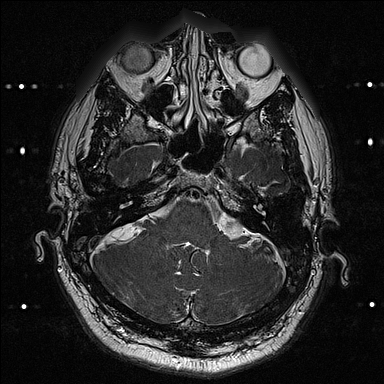
Stereotactic planning MRI (1.5 T), axial, 64-year-old man. Standard radiological display.
Slice 17 of 40, thin-slice T2-weighted TSE (1.5 mm spacing, numbered from below).
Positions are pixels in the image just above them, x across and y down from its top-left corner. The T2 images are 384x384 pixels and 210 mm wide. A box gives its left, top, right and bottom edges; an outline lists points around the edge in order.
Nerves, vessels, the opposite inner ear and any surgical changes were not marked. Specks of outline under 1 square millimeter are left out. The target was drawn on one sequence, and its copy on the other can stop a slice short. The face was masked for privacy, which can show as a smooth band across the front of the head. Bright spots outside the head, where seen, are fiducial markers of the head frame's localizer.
Vestibular schwannoma (acoustic neuroma) on the left, outline (240,236), (235,239), (230,238), (226,235), (220,223), (220,219), (224,214), (227,214), (237,219), (243,226), (243,230). On this slice it is 15 mm along its longest axis and 11 mm across.
Cochlea on the left, box (x1=253 y1=204 x2=263 y2=212).
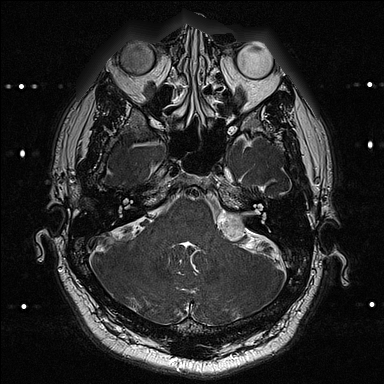
Slice 18 of 40, thin-slice T2-weighted TSE.
Tumor: outline (235,241), (231,240), (224,235), (218,222), (219,217), (223,212), (227,212), (240,214), (248,218), (243,221), (244,232), (242,237). On this slice it is 17 mm along its longest axis and 16 mm across.
Cochlea on the left, box (x1=253 y1=204 x2=263 y2=211).
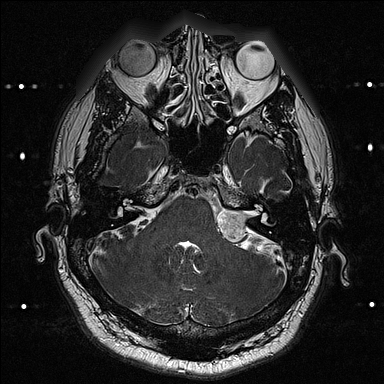
Slice 19 of 40, thin-slice T2-weighted TSE.
Tumor: outline (252,215), (253,216), (247,219), (245,222), (246,226), (245,233), (241,239), (237,242), (230,241), (224,237), (218,226), (217,221), (218,217), (226,210), (243,211). On this slice it is 20 mm along its longest axis and 18 mm across.
Cochlea on the left, box (x1=255 y1=204 x2=263 y2=211).
These levels pass through the lower part of the tumor, which is 16 mm tall in all.
The shortest distance from the tumor to the cochlea, over all slices, is 4.2 mm.